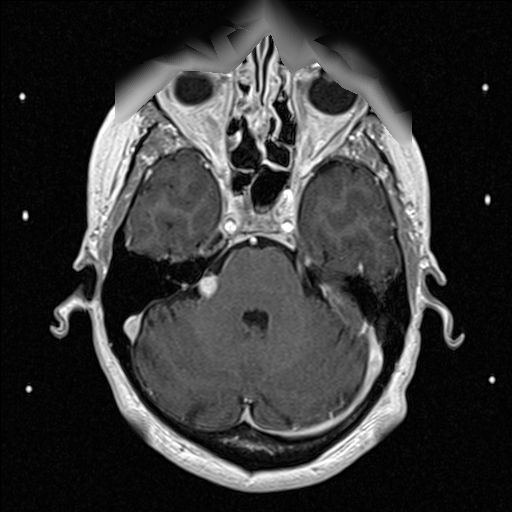
Stereotactic planning MRI (1.5 T), axial, 63-year-old woman. Standard radiological display.
Contrast-enhanced T1-weighted image, slice 48/120 from the bottom; slice spacing 1.5 mm.
FINDINGS:
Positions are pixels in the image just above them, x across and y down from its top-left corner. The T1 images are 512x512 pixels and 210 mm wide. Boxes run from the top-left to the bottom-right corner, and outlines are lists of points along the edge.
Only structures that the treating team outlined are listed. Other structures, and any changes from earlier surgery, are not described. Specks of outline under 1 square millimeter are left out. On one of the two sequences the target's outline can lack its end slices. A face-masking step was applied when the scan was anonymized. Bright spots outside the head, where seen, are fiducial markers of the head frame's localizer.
Right acoustic neuroma (vestibular schwannoma): box {"x1": 199, "y1": 277, "x2": 217, "y2": 297}. It measures 8.3 x 7.5 mm on this slice (longest diameter and the width at right angles to it). It enhances strongly and fairly evenly.
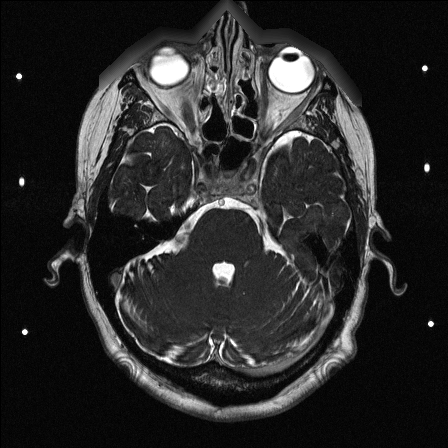
The matching CISS slice (29 of 80).
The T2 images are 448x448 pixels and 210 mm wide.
The tumor on this image: box {"x1": 175, "y1": 235, "x2": 189, "y2": 248}. It measures 6.7 x 6.4 mm on this slice (longest diameter and the width at right angles to it). Its signal is lower than that of CSF on this sequence.
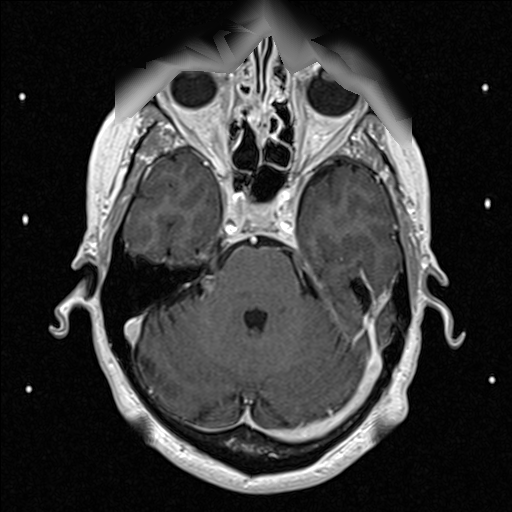
Slice 49 of 120, contrast-enhanced T1-weighted.
The tumor on this image: box {"x1": 202, "y1": 278, "x2": 215, "y2": 289}. It measures 5.4 x 4.8 mm on this slice (longest diameter and the width at right angles to it). This is the highest slice with a tumor outline.
IMPRESSION:
These levels pass through the upper part of the tumor, which is 14 mm tall in all.